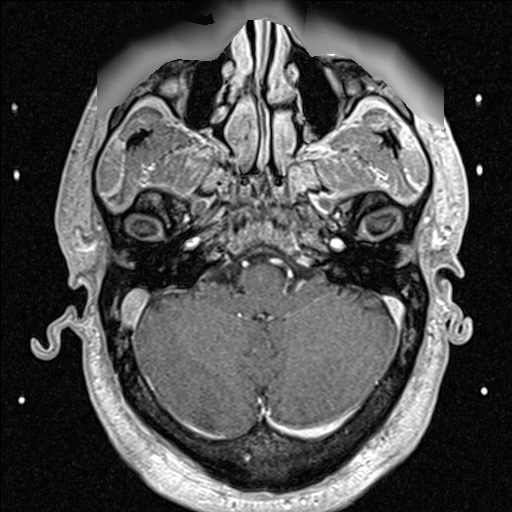
Stereotactic planning MRI (1.5 T), axial, 52-year-old man. Standard radiological display.
T1-weighted with contrast image, slice 33/120 from the bottom; slice spacing 1.5 mm.
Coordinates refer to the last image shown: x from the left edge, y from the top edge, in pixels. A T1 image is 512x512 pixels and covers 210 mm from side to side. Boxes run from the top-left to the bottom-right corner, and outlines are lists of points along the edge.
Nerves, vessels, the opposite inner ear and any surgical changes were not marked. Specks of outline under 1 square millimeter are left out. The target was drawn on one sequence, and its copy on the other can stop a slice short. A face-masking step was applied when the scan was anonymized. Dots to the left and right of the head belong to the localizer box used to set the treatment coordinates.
The right cochlea: box {"x1": 178, "y1": 254, "x2": 188, "y2": 259}.
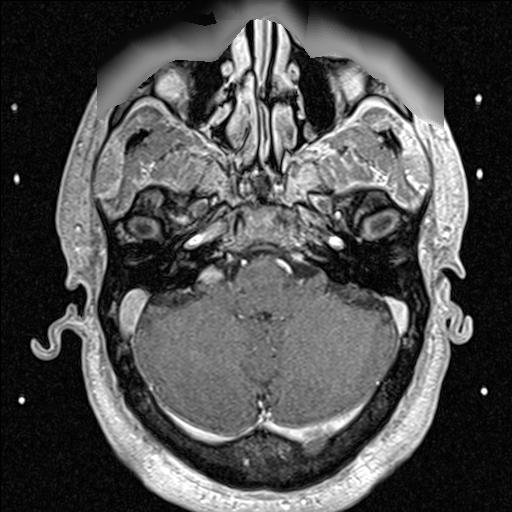
T1-weighted with contrast, one slice higher (34/120).
There is a right-sided vestibular schwannoma, 2 parts, outline (221 272), (223 275), (222 278), (215 283), (205 284), (203 280), (200 279), (200 276), (202 273), (210 267), (211 267); box {"x1": 191, "y1": 263, "x2": 195, "y2": 267}. The lesion enhances. This is the lowest slice with a tumor outline.
The right cochlea: 2 parts, box {"x1": 178, "y1": 252, "x2": 184, "y2": 258}; box {"x1": 186, "y1": 253, "x2": 190, "y2": 257}.
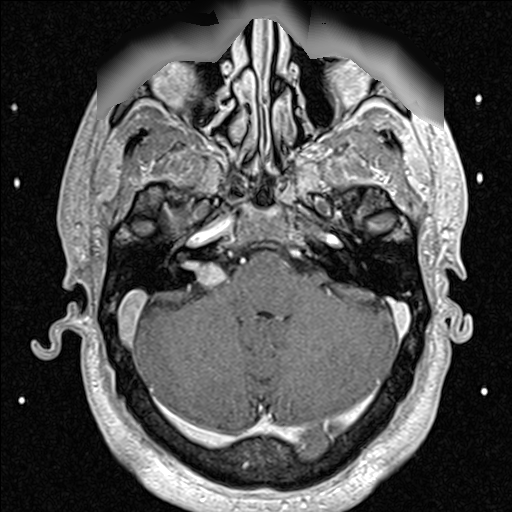
T1-weighted with contrast, one slice higher (35/120).
Schwannoma, outline (183 264), (186 261), (213 264), (221 269), (227 277), (227 279), (216 286), (205 286), (199 282), (197 273), (195 271), (182 266). It measures 19 x 9.7 mm on this slice (longest diameter and the width at right angles to it). Enhancement is strong and mostly uniform.
The right cochlea: 2 parts, box {"x1": 177, "y1": 252, "x2": 184, "y2": 260}; box {"x1": 186, "y1": 253, "x2": 189, "y2": 257}.
These levels pass through the lower part of the tumor, which is 9 mm tall in all.
At their closest over all slices, the outlines of the tumor and the cochlea are 2 mm apart.